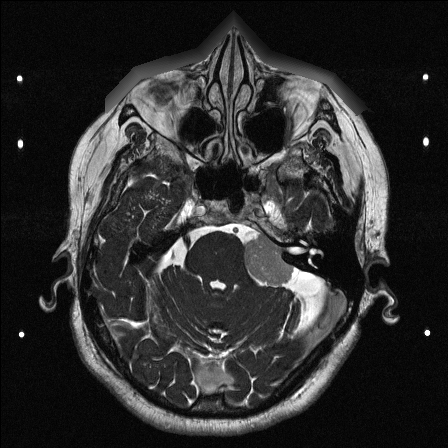
Stereotactic planning MRI (1.5 T), axial, 75-year-old woman. Standard radiological display.
Slice 34 of 80, thin-slice T2-weighted CISS (1.5 mm spacing, numbered from below).
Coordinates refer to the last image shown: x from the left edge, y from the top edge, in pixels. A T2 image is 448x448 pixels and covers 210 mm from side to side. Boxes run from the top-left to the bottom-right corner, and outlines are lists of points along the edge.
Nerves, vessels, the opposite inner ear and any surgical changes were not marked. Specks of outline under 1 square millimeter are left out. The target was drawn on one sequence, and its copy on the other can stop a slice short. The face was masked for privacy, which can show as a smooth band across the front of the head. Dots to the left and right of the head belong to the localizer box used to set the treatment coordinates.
There is a left-sided acoustic neuroma (vestibular schwannoma), box {"x1": 244, "y1": 232, "x2": 299, "y2": 287}. Longest in-plane diameter 31 mm, perpendicular width 20 mm.
Cochlea on the left, box {"x1": 300, "y1": 240, "x2": 307, "y2": 246}.
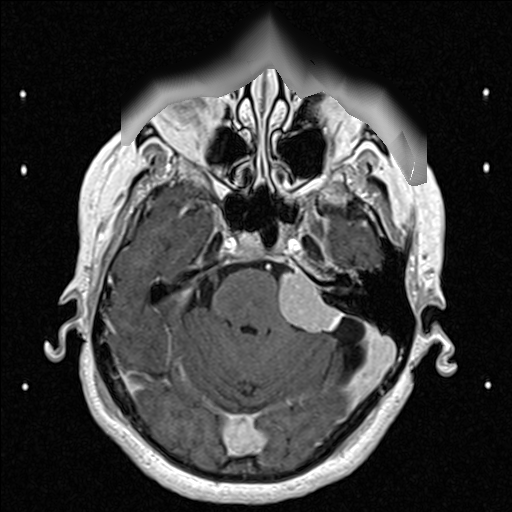
The matching post-gadolinium T1-weighted slice (43 of 120).
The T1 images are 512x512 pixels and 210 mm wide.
Tumor: box {"x1": 279, "y1": 270, "x2": 342, "y2": 332}. Longest in-plane diameter 31 mm, perpendicular width 20 mm. It enhances strongly and fairly evenly.
This level passes through the middle part of a left acoustic neuroma (vestibular schwannoma) that spans 24 mm from bottom to top.
At their closest over all slices, the outlines of the tumor and the cochlea are 5.6 mm apart.